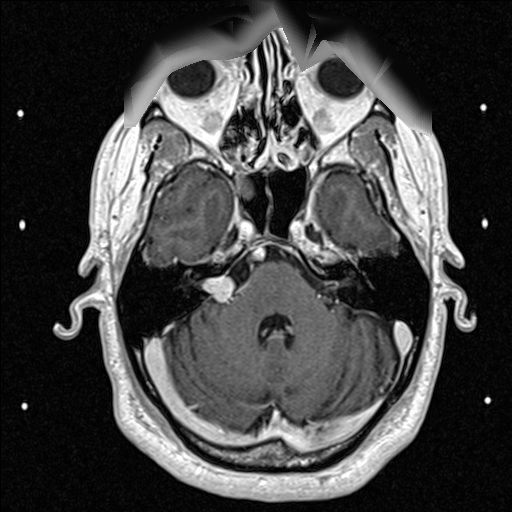
MRI through the posterior fossa, axial plane, 1.5 T. 51-year-old man; planning study for stereotactic radiosurgery. Anterior is up and the patient's left is on the viewer's right.
Slice 42 of 120, contrast-enhanced T1-weighted 3D gradient-echo (1.5 mm spacing, numbered from below).
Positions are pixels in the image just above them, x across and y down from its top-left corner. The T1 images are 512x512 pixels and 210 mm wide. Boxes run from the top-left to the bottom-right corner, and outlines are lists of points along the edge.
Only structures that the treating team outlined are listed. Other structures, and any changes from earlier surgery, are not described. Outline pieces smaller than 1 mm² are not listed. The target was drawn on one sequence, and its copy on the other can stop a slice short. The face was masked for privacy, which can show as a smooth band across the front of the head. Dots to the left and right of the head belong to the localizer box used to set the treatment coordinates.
There is a right-sided vestibular schwannoma, box x1=202, y1=276, x2=235, y2=302. Longest in-plane diameter 14 mm, perpendicular width 11 mm. It enhances strongly and fairly evenly.
This level passes through the middle part of a right vestibular schwannoma that spans 9 mm from bottom to top.